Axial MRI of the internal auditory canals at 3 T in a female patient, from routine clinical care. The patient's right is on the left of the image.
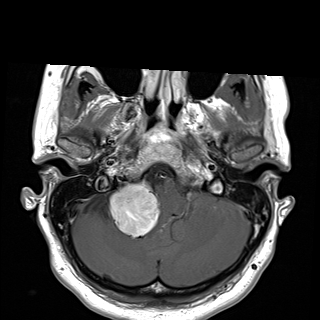
Contrast-enhanced T1-weighted image, slice 5/15 from the bottom; slice spacing 3.1 mm.
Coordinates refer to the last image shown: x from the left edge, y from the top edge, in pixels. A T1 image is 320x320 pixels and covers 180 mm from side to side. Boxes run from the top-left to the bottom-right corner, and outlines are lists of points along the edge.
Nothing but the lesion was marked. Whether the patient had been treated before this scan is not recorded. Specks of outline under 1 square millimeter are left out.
There is a right-sided vestibular schwannoma, outline (146, 183), (126, 185), (112, 194), (108, 204), (109, 215), (114, 226), (121, 233), (133, 239), (142, 238), (148, 234), (160, 216), (159, 200). Longest in-plane diameter 32 mm, perpendicular width 30 mm. The lesion enhances.
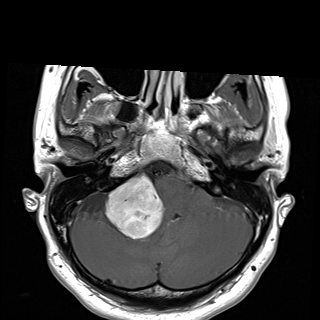
3.1 mm higher: slice 6/15.
The tumor on this image: outline (145, 174), (138, 174), (119, 185), (109, 194), (104, 206), (106, 217), (116, 229), (134, 241), (140, 241), (152, 235), (165, 214), (164, 204), (152, 180). Longest in-plane diameter 38 mm, perpendicular width 34 mm.
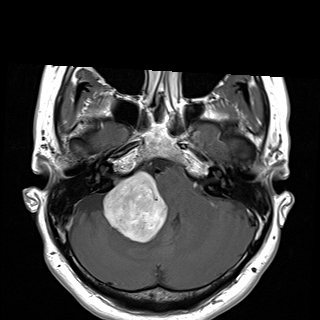
3.1 mm higher: slice 7/15.
The tumor on this image: outline (138, 171), (127, 178), (115, 179), (115, 185), (105, 194), (104, 213), (108, 223), (119, 235), (136, 244), (152, 242), (159, 235), (167, 221), (169, 207), (158, 190), (155, 178), (146, 171). Longest in-plane diameter 41 mm, perpendicular width 37 mm. The lesion enhances.
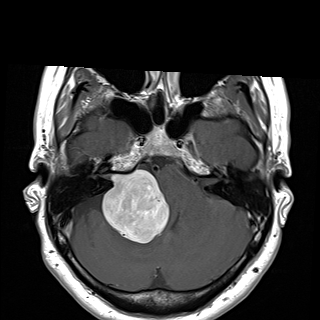
3.1 mm higher: slice 8/15.
The tumor on this image: outline (112, 174), (110, 178), (113, 186), (103, 196), (102, 213), (122, 237), (134, 243), (150, 243), (166, 228), (171, 217), (171, 208), (156, 178), (147, 170). Longest in-plane diameter 44 mm, perpendicular width 36 mm. It enhances strongly and fairly evenly.
Largest axial size 44 x 36 mm, craniocaudal extent 38 mm, volume 27.1 cm³ (from the T1 outlines on all slices).